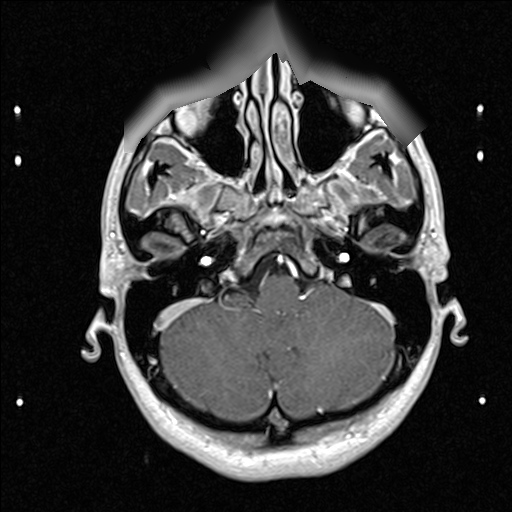
39-year-old woman. Axial 1.5 T MRI through the skull base and posterior fossa, done to plan Gamma Knife treatment; right side of the patient on the left.
Post-gadolinium T1-weighted, slice 31 of 120 (counted upward, 1.5 mm apart).
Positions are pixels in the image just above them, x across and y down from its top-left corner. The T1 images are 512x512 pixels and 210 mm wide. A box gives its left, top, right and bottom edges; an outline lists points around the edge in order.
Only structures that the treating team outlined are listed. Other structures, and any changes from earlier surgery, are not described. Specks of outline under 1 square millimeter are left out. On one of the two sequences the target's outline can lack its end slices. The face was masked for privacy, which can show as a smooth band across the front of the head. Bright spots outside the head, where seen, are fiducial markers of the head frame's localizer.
Vestibular schwannoma on the right, box x1=224, y1=294, x2=247, y2=307. Longest in-plane diameter 10 mm, perpendicular width 5.4 mm. The tumor's outline begins on this slice and continues upward.
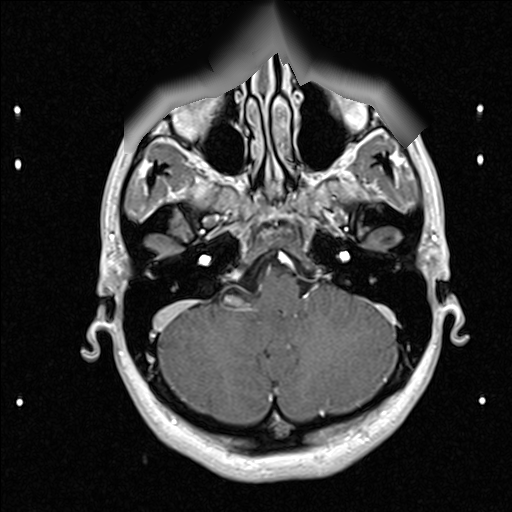
Slice 32 of 120, post-gadolinium T1-weighted.
The tumor on this image: box x1=224, y1=294, x2=249, y2=308. Longest in-plane diameter 11 mm, perpendicular width 5.1 mm. It is bright after contrast.
These levels pass through the lower part of a right vestibular schwannoma that spans 27 mm from bottom to top.